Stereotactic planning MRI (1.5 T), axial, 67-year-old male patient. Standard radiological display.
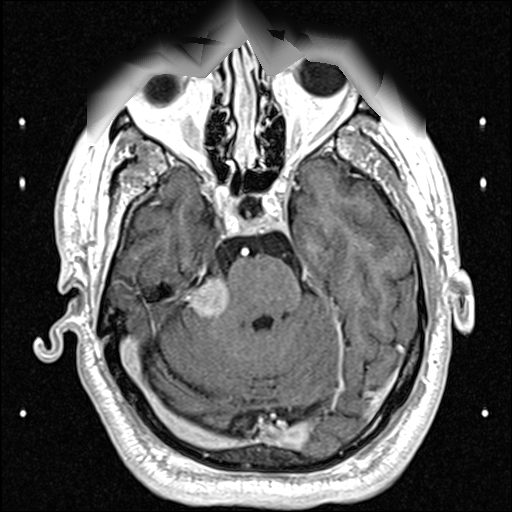
Contrast-enhanced T1-weighted 3D gradient-echo image, slice 40/120 from the bottom; slice spacing 1.5 mm.
Findings:
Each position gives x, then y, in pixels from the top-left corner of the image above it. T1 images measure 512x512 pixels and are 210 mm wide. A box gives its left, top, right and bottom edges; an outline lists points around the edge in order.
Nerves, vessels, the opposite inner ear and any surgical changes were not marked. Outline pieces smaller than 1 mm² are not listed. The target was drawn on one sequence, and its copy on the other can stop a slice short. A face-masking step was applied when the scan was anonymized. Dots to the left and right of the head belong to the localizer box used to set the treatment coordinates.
Right vestibular schwannoma (acoustic neuroma): outline [200,316], [192,306], [191,302], [194,292], [198,291], [210,279], [220,280], [225,285], [228,295], [225,308], [217,315], [210,317]. Longest in-plane diameter 17 mm, perpendicular width 14 mm. The lesion enhances fairly homogeneously.
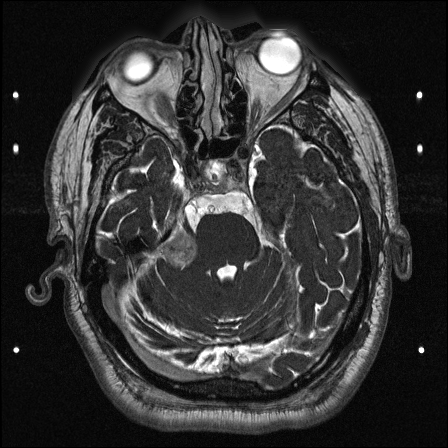
The matching heavily T2-weighted 3D CISS slice (19 of 80).
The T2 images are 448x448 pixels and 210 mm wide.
Tumor: outline [195,241], [195,254], [192,260], [189,263], [181,265], [172,265], [165,257], [164,252], [166,244], [170,243], [180,233], [190,233]. Longest in-plane diameter 17 mm, perpendicular width 14 mm. Its signal is lower than that of CSF on this sequence.
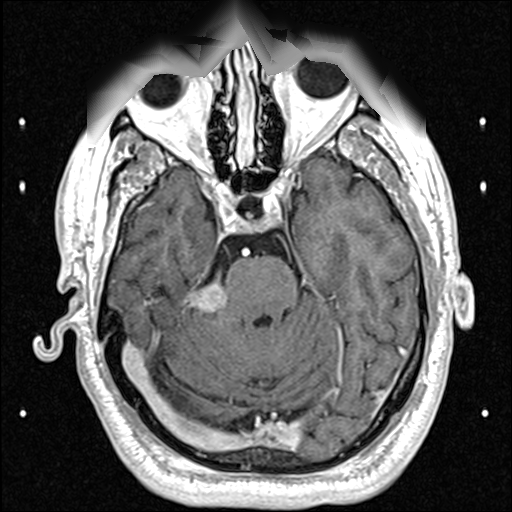
Next slice up, contrast-enhanced T1-weighted 3D gradient-echo (41 of 120).
Tumor: outline [192,296], [195,292], [205,289], [215,283], [218,284], [227,297], [224,305], [214,312], [207,311], [200,308], [194,303]. Longest in-plane diameter 14 mm, perpendicular width 12 mm.
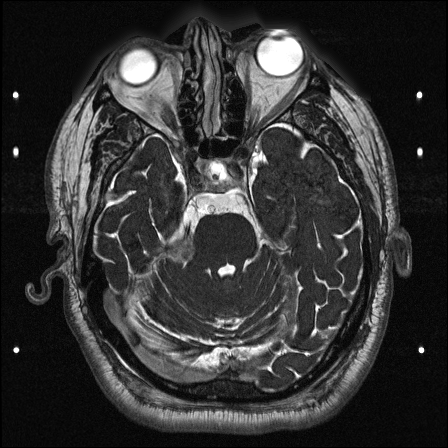
The matching heavily T2-weighted 3D CISS slice (20 of 80).
Tumor: outline [195,248], [193,255], [184,261], [178,261], [171,258], [167,254], [165,248], [167,244], [176,241], [185,236], [187,237]. Longest in-plane diameter 14 mm, perpendicular width 12 mm. It is darker than the cerebrospinal fluid.
IMPRESSION:
These levels pass through the upper part of the tumor, which is 22 mm tall in all.